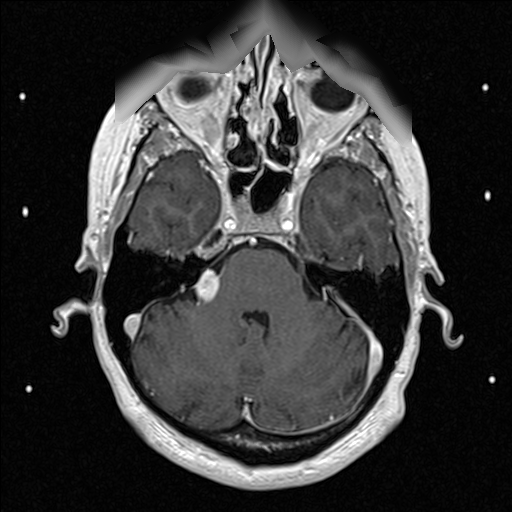
Stereotactic planning MRI (1.5 T), axial, 63-year-old female patient. Standard radiological display.
Contrast-enhanced T1-weighted image, slice 47/120 from the bottom; slice spacing 1.5 mm.
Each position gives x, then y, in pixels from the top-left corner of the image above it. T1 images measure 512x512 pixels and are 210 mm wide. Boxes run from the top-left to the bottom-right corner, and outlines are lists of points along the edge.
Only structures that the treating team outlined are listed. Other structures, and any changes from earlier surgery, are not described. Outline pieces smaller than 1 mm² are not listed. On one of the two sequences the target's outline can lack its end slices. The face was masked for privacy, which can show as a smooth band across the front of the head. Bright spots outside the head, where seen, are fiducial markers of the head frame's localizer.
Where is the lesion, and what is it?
Acoustic neuroma (vestibular schwannoma) on the right, box x1=196, y1=270, x2=219, y2=301. Longest in-plane diameter 13 mm, perpendicular width 9.4 mm. Enhancement is strong and mostly uniform.
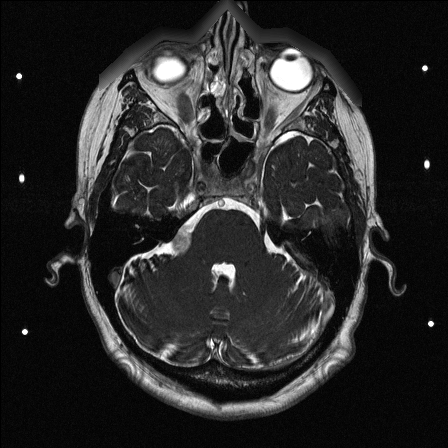
Nearly the same level, thin-slice T2-weighted CISS, slice 28/80.
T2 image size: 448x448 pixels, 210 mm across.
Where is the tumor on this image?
Schwannoma, box x1=173, y1=231, x2=191, y2=253. Longest in-plane diameter 10 mm, perpendicular width 8.5 mm. It is darker than the cerebrospinal fluid.
This level passes through the upper part of the tumor, which is 14 mm tall in all.